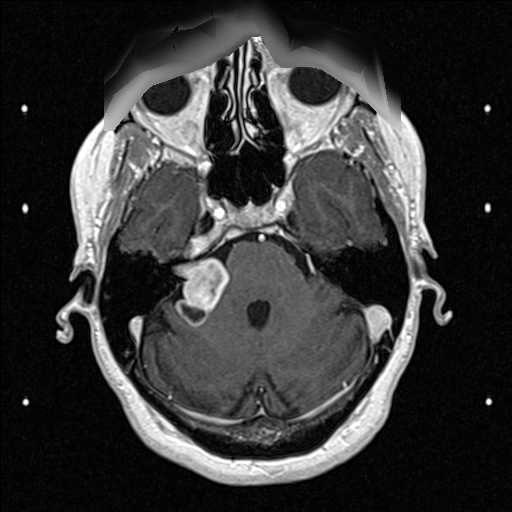
Axial MRI of the head at 1.5 T in a 68-year-old woman, acquired for Gamma Knife radiosurgery planning. The patient's right is on the left of the image.
Contrast-enhanced T1-weighted 3D gradient-echo image, slice 41/120 from the bottom; slice spacing 1.5 mm.
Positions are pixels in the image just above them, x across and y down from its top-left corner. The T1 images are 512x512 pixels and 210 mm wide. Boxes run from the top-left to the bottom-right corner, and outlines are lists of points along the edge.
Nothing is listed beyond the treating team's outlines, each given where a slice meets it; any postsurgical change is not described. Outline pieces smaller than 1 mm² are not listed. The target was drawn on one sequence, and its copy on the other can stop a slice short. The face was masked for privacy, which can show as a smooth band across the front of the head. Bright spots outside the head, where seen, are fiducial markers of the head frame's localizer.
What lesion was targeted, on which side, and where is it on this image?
There is a right-sided vestibular schwannoma, outline (215,258), (227,271), (229,280), (205,322), (194,327), (175,308), (178,301), (185,299), (184,287), (187,280), (176,273), (175,268). On this slice it is 29 mm along its longest axis and 23 mm across. It enhances unevenly, with darker areas inside.
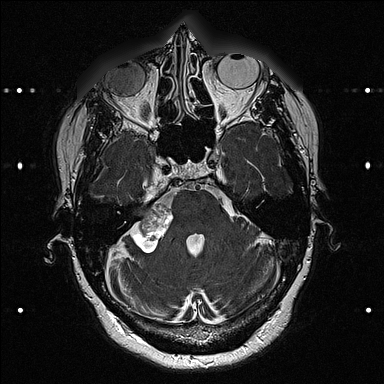
Thin-slice T2-weighted TSE image at about the same level (slice 22 of 40).
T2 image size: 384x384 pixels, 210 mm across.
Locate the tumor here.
Schwannoma, outline (163,203), (170,211), (173,219), (165,234), (159,241), (155,250), (150,253), (146,253), (142,250), (134,240), (136,236), (141,234), (140,224), (143,217), (136,210), (154,204). On this slice it is 29 mm along its longest axis and 21 mm across.
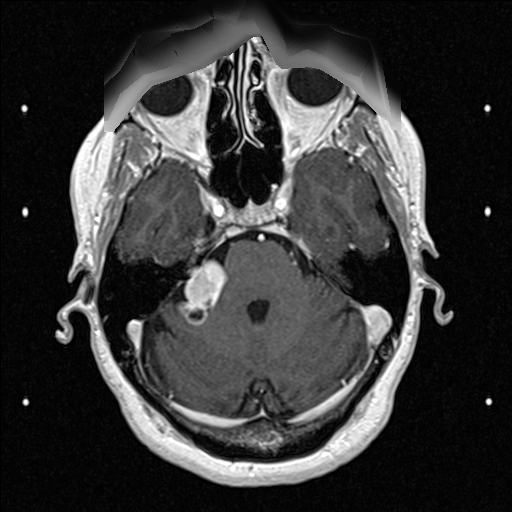
Slice 42 of 120, contrast-enhanced T1-weighted 3D gradient-echo.
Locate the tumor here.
Schwannoma, outline (215,261), (223,268), (228,278), (218,299), (210,306), (205,321), (200,326), (188,323), (179,309), (180,306), (188,302), (185,292), (187,281), (191,278), (188,273), (208,261). On this slice it is 28 mm along its longest axis and 16 mm across.
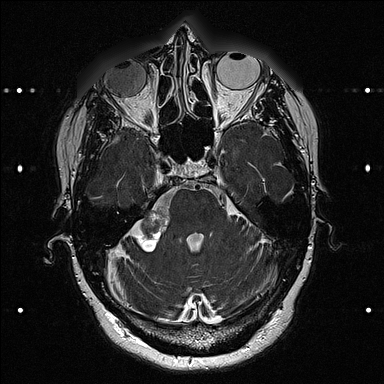
Thin-slice T2-weighted TSE image at about the same level (slice 23 of 40).
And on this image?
Schwannoma, outline (162,206), (169,213), (170,221), (164,232), (158,239), (154,250), (151,252), (146,252), (142,248), (138,240), (143,236), (141,228), (142,220), (145,217), (145,213), (146,210). On this slice it is 26 mm along its longest axis and 14 mm across.
These levels pass through the upper part of the tumor, which is 20 mm tall in all.